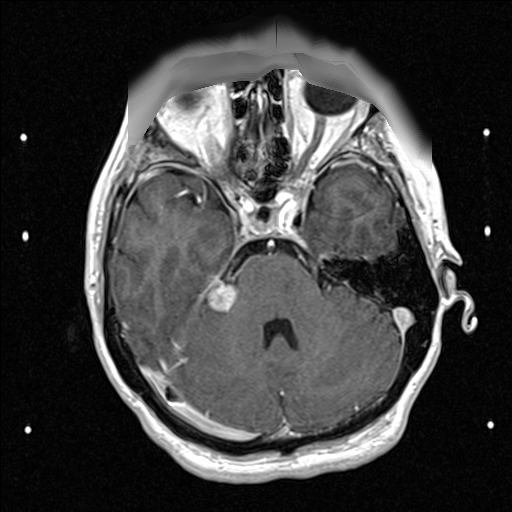
Axial MRI of the head at 1.5 T in a 63-year-old female patient, acquired for Gamma Knife radiosurgery planning. The patient's right is on the left of the image.
T1-weighted with contrast, slice 44 of 120 (counted upward, 1.5 mm apart).
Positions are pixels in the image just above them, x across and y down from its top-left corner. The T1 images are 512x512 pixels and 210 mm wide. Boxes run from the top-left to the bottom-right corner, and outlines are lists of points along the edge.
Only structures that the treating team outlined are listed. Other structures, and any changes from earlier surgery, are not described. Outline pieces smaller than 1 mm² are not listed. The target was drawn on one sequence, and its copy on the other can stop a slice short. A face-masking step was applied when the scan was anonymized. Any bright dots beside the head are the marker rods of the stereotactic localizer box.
There is a right-sided vestibular schwannoma, box (x1=208 y1=285 x2=237 y2=312). It measures 13 x 11 mm on this slice (longest diameter and the width at right angles to it). The lesion enhances fairly homogeneously.
This level passes through the upper part of a right vestibular schwannoma that spans 18 mm from bottom to top.